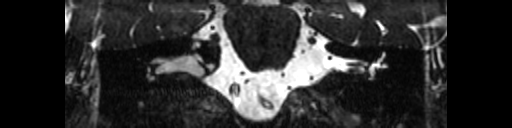
Coronal 1.5 T MRI through the temporal bones and posterior fossa of a male patient; standard radiological display. These are multiplanar reformats.
Thin-slice T2-weighted CISS, slice 24 of 75 (counted from the front, 0.4 mm apart).
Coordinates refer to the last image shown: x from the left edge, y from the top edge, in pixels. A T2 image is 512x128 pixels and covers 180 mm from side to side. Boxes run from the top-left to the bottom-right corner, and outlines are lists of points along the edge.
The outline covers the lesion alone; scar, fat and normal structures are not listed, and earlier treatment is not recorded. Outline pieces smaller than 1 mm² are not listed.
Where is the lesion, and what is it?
Right vestibular schwannoma (acoustic neuroma): box left=152, top=39, right=223, bottom=78. It measures 26 x 15 mm on this slice (longest diameter and the width at right angles to it). Compared with the bright fluid it appears gray.
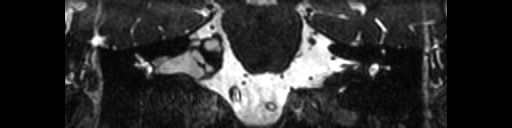
Slice 27 of 75.
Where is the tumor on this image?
Schwannoma, box left=153, top=39, right=225, bottom=81. It measures 26 x 17 mm on this slice (longest diameter and the width at right angles to it). It is darker than the cerebrospinal fluid.
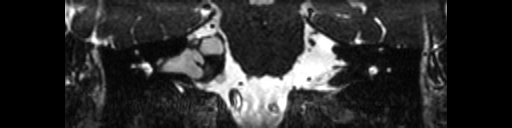
Slice 30 of 75.
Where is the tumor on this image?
Schwannoma, box left=154, top=36, right=227, bottom=84. It measures 26 x 17 mm on this slice (longest diameter and the width at right angles to it). Compared with the bright fluid it appears gray.
These levels pass through the front part of the tumor, which measures 24 mm from front to back in all.